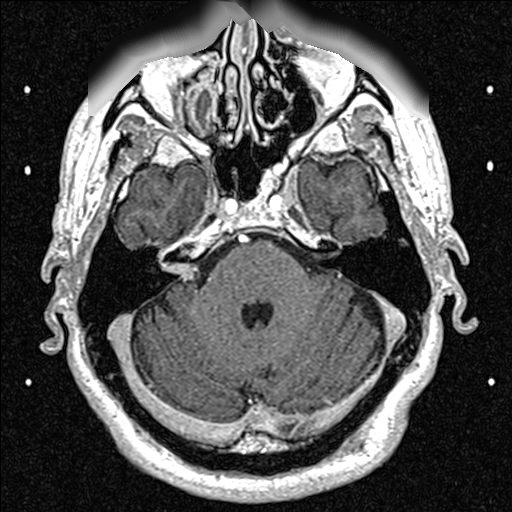
MRI through the posterior fossa, axial plane, 1.5 T. 62-year-old man; planning study for stereotactic radiosurgery. Anterior is up and the patient's left is on the viewer's right.
Post-gadolinium T1-weighted, slice 32 of 160 (counted upward, 1 mm apart).
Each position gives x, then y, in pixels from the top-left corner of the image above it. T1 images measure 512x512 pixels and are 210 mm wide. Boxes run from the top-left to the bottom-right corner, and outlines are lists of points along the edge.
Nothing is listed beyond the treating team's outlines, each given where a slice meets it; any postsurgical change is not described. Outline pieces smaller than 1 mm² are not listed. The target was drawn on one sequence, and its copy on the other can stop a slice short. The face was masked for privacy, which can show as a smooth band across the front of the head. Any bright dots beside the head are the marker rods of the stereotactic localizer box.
Vestibular schwannoma on the right, outline (162,267), (175,263), (193,264), (199,270), (200,276), (197,279), (193,280), (185,280), (183,279), (180,275), (162,270). On this slice it is 16 mm along its longest axis and 7.1 mm across. It is bright after contrast.
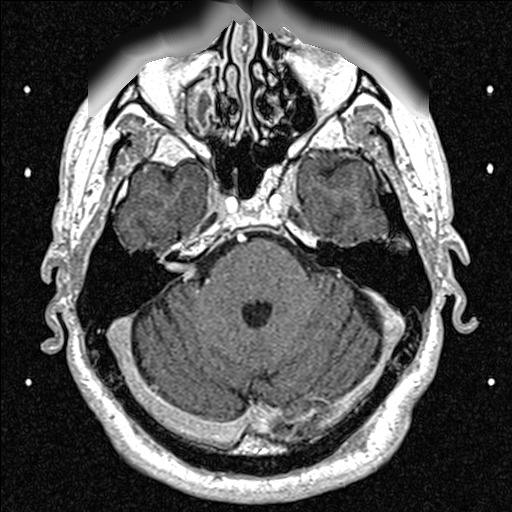
Slice 33 of 160, post-gadolinium T1-weighted.
Tumor: outline (200,277), (197,279), (194,279), (193,278), (189,279), (186,279), (182,276), (184,274), (168,270), (165,268), (166,264), (170,262), (186,264), (190,264), (195,266), (195,267), (199,273). On this slice it is 15 mm along its longest axis and 6.3 mm across.
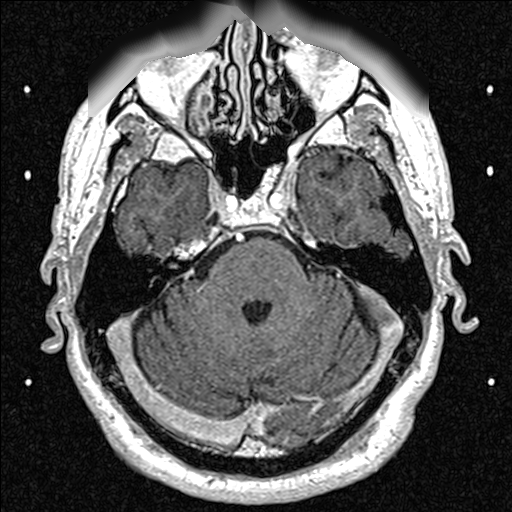
Slice 34 of 160, post-gadolinium T1-weighted.
Tumor: 2 parts, box (x1=184 y1=268 x2=194 y2=276); box (x1=170 y1=264 x2=177 y2=268). It is bright after contrast. This is the highest slice with a tumor outline.
These levels pass through the upper part of the tumor, which is 7 mm tall in all.